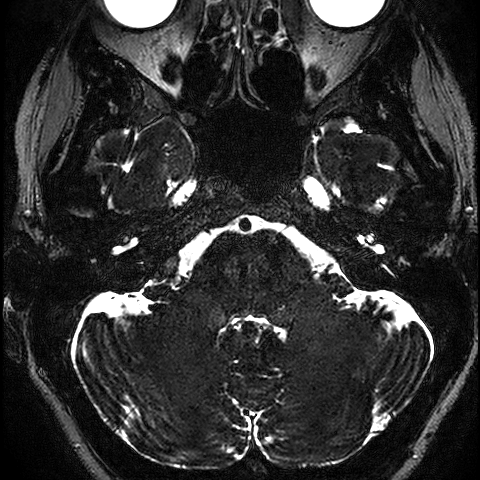
Axial MRI of the internal auditory canals at 3 T in a woman, from routine clinical care. The patient's right is on the left of the image.
Slice 20 of 50, T2-weighted 3D DRIVE (0.5 mm spacing, numbered from below).
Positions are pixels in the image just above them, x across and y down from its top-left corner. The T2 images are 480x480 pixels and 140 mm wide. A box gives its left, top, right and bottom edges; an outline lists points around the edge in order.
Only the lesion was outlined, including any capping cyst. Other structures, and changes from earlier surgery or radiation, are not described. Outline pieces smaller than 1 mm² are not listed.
On the patient's right side there is an acoustic neuroma (vestibular schwannoma): outline [177,255], [174,255], [173,257], [168,258], [166,260], [163,268], [152,279], [152,282], [160,283], [164,281], [168,284], [178,284], [180,282], [181,272], [178,266]. Longest in-plane diameter 11 mm, perpendicular width 7.3 mm. Its signal is lower than that of CSF on this sequence.
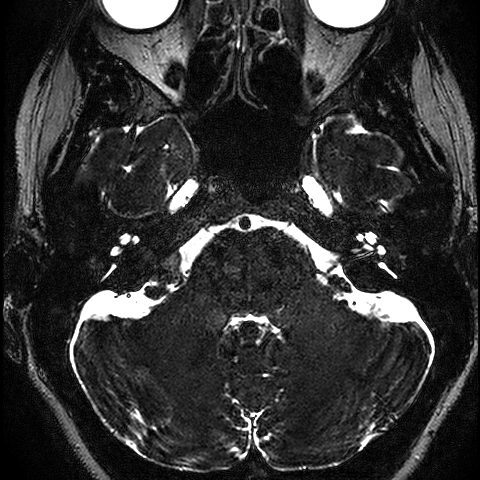
Slice 22 of 50.
The tumor on this image: outline [179,252], [173,252], [172,254], [170,254], [170,256], [162,263], [155,275], [152,278], [150,278], [151,282], [166,282], [166,283], [176,282], [176,280], [178,279], [178,267], [180,265]. Longest in-plane diameter 12 mm, perpendicular width 6.8 mm. It is darker than the cerebrospinal fluid.
These levels pass through the lower part of the tumor, which is 12 mm tall in all.